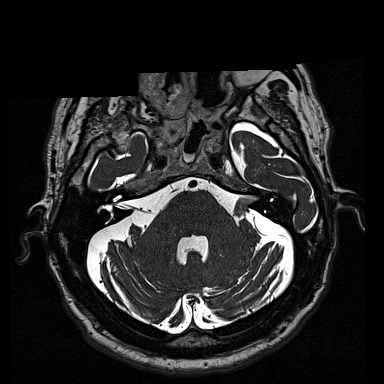
Routine clinical MRI of the inner ear region (axial, 3 T), man; right side of the patient on the left.
Heavily T2-weighted image, slice 24/60 from the bottom; slice spacing 0.5 mm.
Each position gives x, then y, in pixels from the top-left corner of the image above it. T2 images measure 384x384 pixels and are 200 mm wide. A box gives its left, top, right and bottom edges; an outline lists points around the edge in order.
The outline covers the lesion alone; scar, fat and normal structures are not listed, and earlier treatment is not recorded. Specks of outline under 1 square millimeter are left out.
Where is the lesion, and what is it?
There is a left-sided vestibular schwannoma, box {"left": 234, "top": 198, "right": 253, "bottom": 218}. Longest in-plane diameter 12 mm, perpendicular width 7.4 mm. Its signal is lower than that of CSF on this sequence.
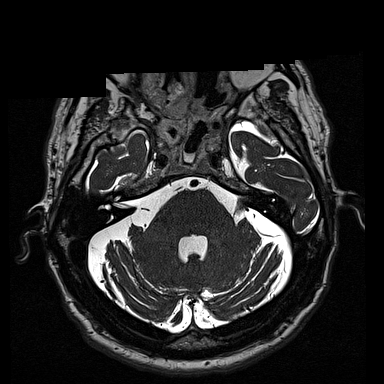
Slice 26 of 60.
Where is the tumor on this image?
Tumor: box {"left": 236, "top": 197, "right": 245, "bottom": 211}. Longest in-plane diameter 8.3 mm, perpendicular width 4.6 mm.
These levels pass through the upper part of the tumor, which is 9 mm tall in all.